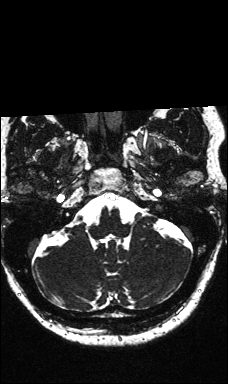
Routine MRI of the internal auditory meatuses and cerebellopontine angles, axial plane, 1.5 T, woman. The patient's left is on the viewer's right.
CISS, slice 19 of 60 (counted upward, 0.6 mm apart).
Findings:
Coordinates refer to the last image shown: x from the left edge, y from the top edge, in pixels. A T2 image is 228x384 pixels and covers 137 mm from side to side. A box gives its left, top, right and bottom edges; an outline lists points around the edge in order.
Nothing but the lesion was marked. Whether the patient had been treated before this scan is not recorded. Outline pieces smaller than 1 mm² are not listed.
Vestibular schwannoma (acoustic neuroma) on the right, box {"left": 79, "top": 217, "right": 82, "bottom": 220}. It measures 2.4 x 2.4 mm on this slice (longest diameter and the width at right angles to it). The tumor's outline begins on this slice and continues upward.
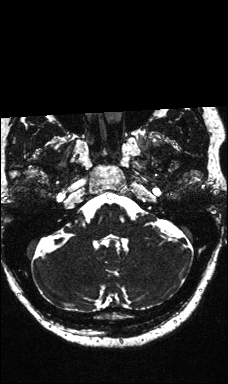
Slice 21 of 60, 1.2 mm higher.
Tumor: box {"left": 73, "top": 211, "right": 87, "bottom": 229}. It measures 11 x 8.8 mm on this slice (longest diameter and the width at right angles to it). Its signal is lower than that of CSF on this sequence.
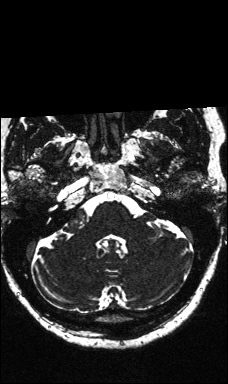
Slice 23 of 60, 1.2 mm higher.
Tumor: box {"left": 69, "top": 209, "right": 87, "bottom": 231}. It measures 15 x 10 mm on this slice (longest diameter and the width at right angles to it). Its signal is lower than that of CSF on this sequence.
Impression:
These levels pass through the lower part of the tumor, which is 13 mm tall in all.